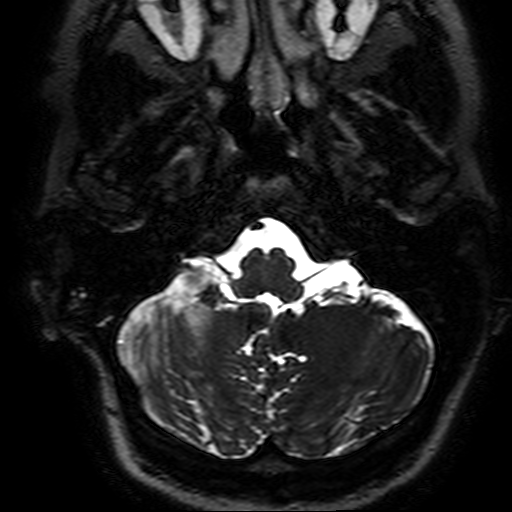
Axial 3 T MRI through the temporal bones and posterior fossa of a female patient; standard radiological display. The slices are somewhat oblique; heights and depths follow the stack.
Slice 27 of 76, heavily T2-weighted (0.5 mm spacing, numbered from below).
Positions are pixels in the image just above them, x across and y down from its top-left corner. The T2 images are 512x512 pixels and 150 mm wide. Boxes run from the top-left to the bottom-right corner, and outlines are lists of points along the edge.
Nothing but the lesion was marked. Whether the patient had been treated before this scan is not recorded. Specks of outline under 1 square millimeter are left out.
Vestibular schwannoma on the right, box [188, 275, 199, 283]. It measures 3.6 x 3.3 mm on this slice (longest diameter and the width at right angles to it). This slice clips the lower edge of the tumor.
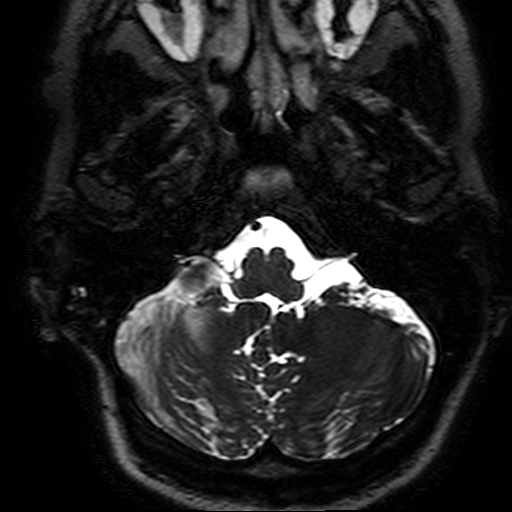
Slice 29 of 76.
Schwannoma, outline (205, 262), (195, 263), (189, 271), (186, 271), (185, 273), (183, 273), (181, 275), (180, 285), (184, 291), (187, 291), (187, 292), (196, 291), (199, 288), (201, 288), (203, 286), (203, 284), (208, 280), (208, 277), (207, 277), (208, 265). It measures 10 x 7.2 mm on this slice (longest diameter and the width at right angles to it). Compared with the bright fluid it appears gray.
These levels pass through the lower part of the tumor, which is 18 mm tall in all.